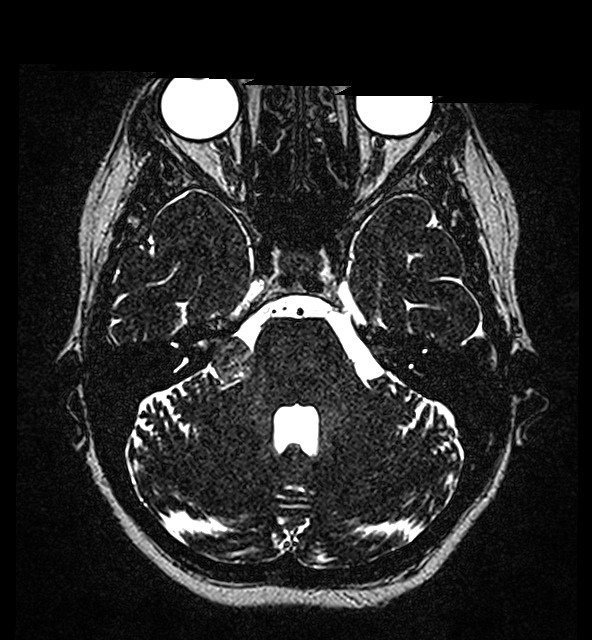
Routine clinical MRI of the inner ear region (axial, 1.5 T), female patient; right side of the patient on the left.
Heavily T2-weighted, slice 40 of 72 (counted upward, 0.6 mm apart).
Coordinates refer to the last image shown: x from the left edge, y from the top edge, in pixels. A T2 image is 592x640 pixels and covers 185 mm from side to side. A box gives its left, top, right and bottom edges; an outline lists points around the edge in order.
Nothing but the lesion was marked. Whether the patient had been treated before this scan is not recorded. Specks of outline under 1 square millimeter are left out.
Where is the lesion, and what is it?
There is a right-sided vestibular schwannoma (acoustic neuroma), box (x1=200 y1=338 x2=255 y2=381). On this slice it is 18 mm along its longest axis and 14 mm across. Its signal is lower than that of CSF on this sequence.
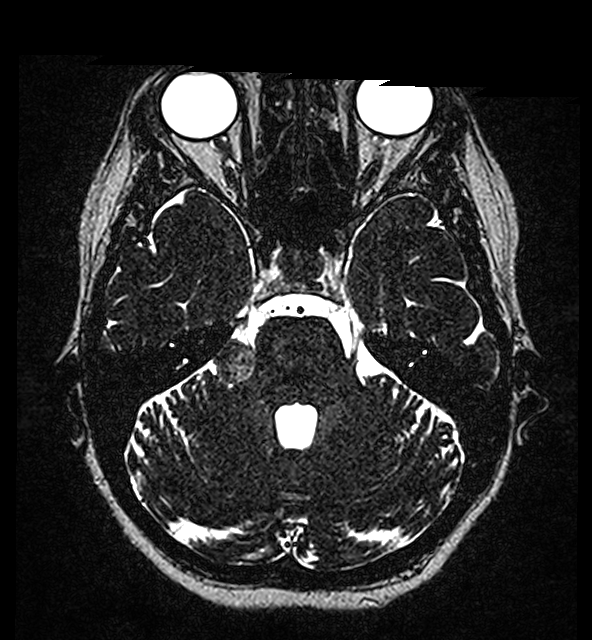
Slice 42 of 72, 1.2 mm higher.
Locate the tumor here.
Schwannoma, box (x1=214 y1=338 x2=255 y2=384). On this slice it is 15 mm along its longest axis and 13 mm across. Compared with the bright fluid it appears gray.
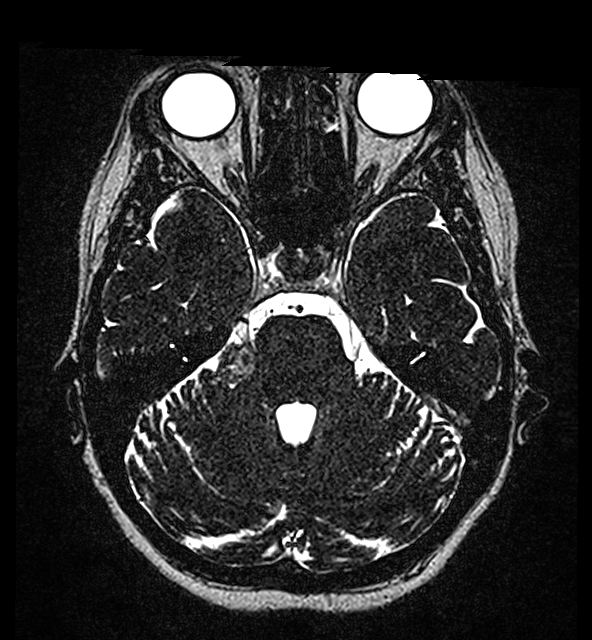
Slice 44 of 72, 1.2 mm higher.
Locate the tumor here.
Schwannoma, box (x1=217 y1=343 x2=254 y2=382). On this slice it is 14 mm along its longest axis and 12 mm across.
These levels pass through the upper part of a right vestibular schwannoma (acoustic neuroma) that spans 13 mm from bottom to top.